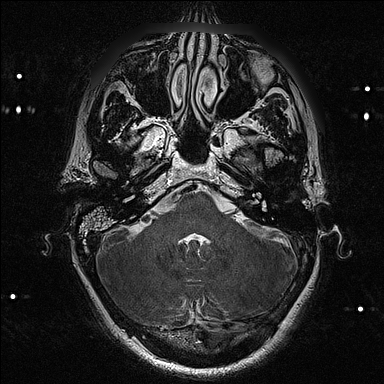
57-year-old woman. Axial 1.5 T MRI through the skull base and posterior fossa, done to plan Gamma Knife treatment; right side of the patient on the left.
Slice 6 of 20, high-resolution T2-weighted (1.5 mm spacing, numbered from below).
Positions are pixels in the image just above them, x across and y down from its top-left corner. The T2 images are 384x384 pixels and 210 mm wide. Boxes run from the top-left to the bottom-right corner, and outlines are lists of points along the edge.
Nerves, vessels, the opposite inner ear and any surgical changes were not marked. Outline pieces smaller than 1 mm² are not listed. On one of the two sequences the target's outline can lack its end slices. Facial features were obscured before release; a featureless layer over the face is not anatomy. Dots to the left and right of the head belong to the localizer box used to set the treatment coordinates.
The right cochlea: box {"x1": 127, "y1": 195, "x2": 135, "y2": 201}.
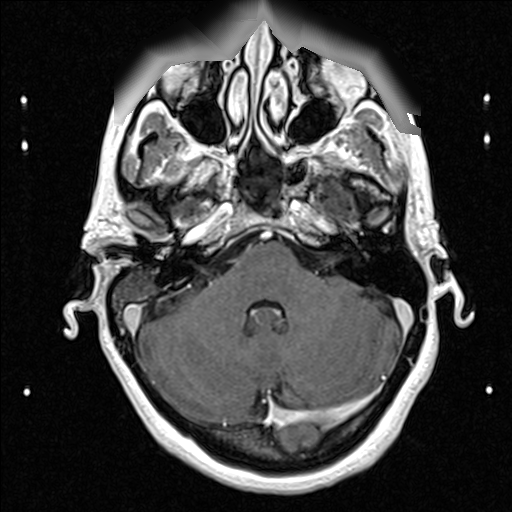
Slice 33 of 120, T1-weighted with contrast (1.5 mm spacing, numbered from below).
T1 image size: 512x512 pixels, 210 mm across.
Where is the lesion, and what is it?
Right vestibular schwannoma (acoustic neuroma): box {"x1": 162, "y1": 247, "x2": 170, "y2": 254}. On this slice it is 3.9 mm along its longest axis and 2 mm across. The lesion enhances. This slice clips the lower edge of the tumor.
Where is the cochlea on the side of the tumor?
The right cochlea: box {"x1": 173, "y1": 251, "x2": 184, "y2": 260}.
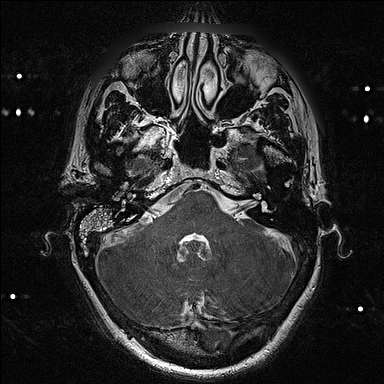
Nearly the same level, high-resolution T2-weighted, slice 7/20.
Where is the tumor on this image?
Tumor: box {"x1": 118, "y1": 188, "x2": 126, "y2": 197}. On this slice it is 6.1 mm along its longest axis and 3.9 mm across.
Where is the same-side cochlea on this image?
The right cochlea: box {"x1": 127, "y1": 193, "x2": 136, "y2": 201}.
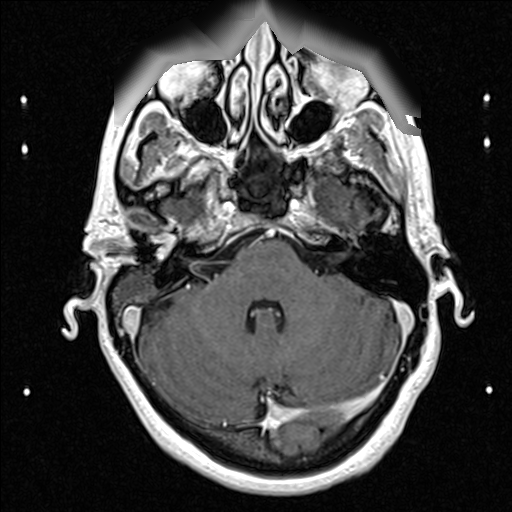
T1-weighted with contrast, one slice higher (34/120).
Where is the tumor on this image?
Tumor: box {"x1": 152, "y1": 232, "x2": 176, "y2": 260}. On this slice it is 12 mm along its longest axis and 9.2 mm across. It is bright after contrast.
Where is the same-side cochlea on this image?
The right cochlea: box {"x1": 173, "y1": 249, "x2": 185, "y2": 259}.
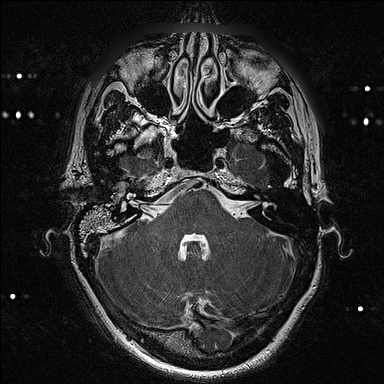
Nearly the same level, high-resolution T2-weighted, slice 8/20.
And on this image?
Tumor: box {"x1": 110, "y1": 178, "x2": 131, "y2": 201}. On this slice it is 14 mm along its longest axis and 10 mm across. Its signal is lower than that of CSF on this sequence.
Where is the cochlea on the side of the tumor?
The right cochlea: box {"x1": 126, "y1": 192, "x2": 136, "y2": 200}.
These levels pass through the lower part of a right vestibular schwannoma (acoustic neuroma) that spans 14 mm from bottom to top.
At its closest, the tumor reaches to within a millimeter of the cochlea.